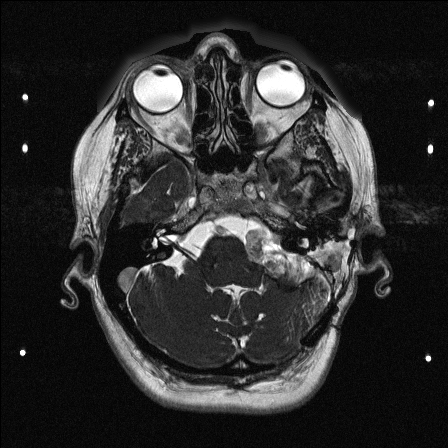
Stereotactic planning MRI (1.5 T), axial, 54-year-old female patient. Standard radiological display.
Heavily T2-weighted 3D CISS, slice 27 of 80 (counted upward, 1.5 mm apart).
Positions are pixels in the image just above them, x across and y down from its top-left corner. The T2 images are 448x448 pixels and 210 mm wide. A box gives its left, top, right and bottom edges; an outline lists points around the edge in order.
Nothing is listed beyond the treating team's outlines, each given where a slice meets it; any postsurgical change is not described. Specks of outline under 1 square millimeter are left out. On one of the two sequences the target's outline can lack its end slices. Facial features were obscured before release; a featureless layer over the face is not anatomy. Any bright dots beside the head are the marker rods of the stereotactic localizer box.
There is a left-sided vestibular schwannoma, 2 parts, outline (277,236), (276,243), (265,247), (263,251), (263,256), (260,261), (250,261), (244,248), (245,236), (247,232), (256,229), (261,230), (264,233); box (x1=264 y1=261 x2=276 y2=269).
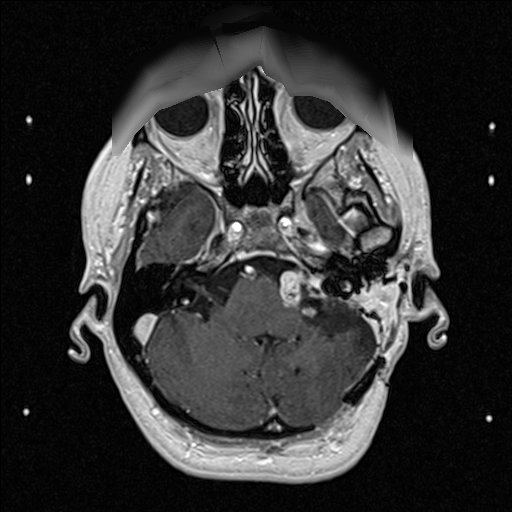
Post-gadolinium T1-weighted image at about the same level (slice 33 of 120).
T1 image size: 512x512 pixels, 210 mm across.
Tumor: 2 parts, outline (282,303), (279,290), (280,277), (284,272), (296,270), (322,276), (323,281), (321,284), (315,286), (303,286), (302,287), (301,299), (298,305), (289,308), (286,307); box (x1=301 y1=307 x2=316 y2=317). It enhances unevenly, with darker areas inside.
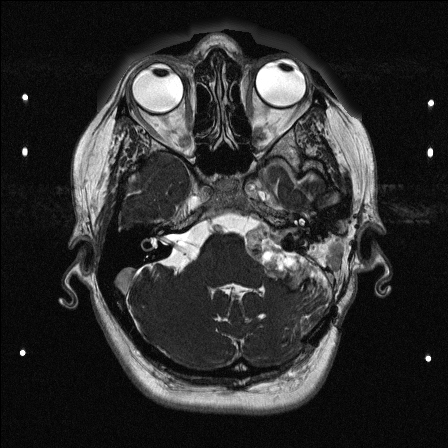
Next slice up, heavily T2-weighted 3D CISS (28 of 80).
Tumor: 2 parts, outline (285,233), (280,244), (266,244), (261,260), (252,260), (246,254), (244,249), (246,235), (249,230), (258,226), (264,226), (273,230), (282,231); box (x1=267 y1=256 x2=278 y2=269).
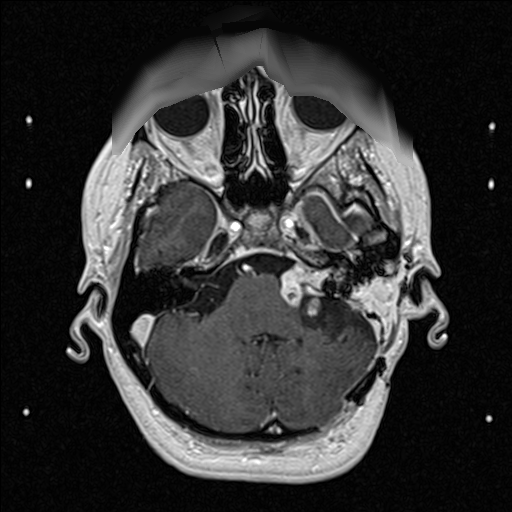
Post-gadolinium T1-weighted image at about the same level (slice 34 of 120).
Tumor: 2 parts, outline (280,295), (281,276), (295,265), (301,265), (310,270), (322,271), (328,274), (320,288), (306,287), (304,289), (299,307), (288,305); outline (318,298), (319,301), (317,314), (316,315), (310,316), (307,314), (308,305), (312,299), (315,298). The lesion enhances.
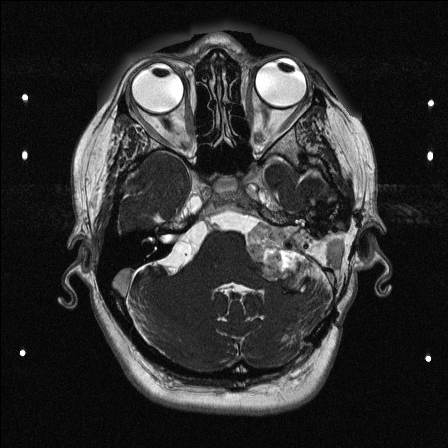
Next slice up, heavily T2-weighted 3D CISS (29 of 80).
Tumor: 2 parts, outline (292,239), (289,248), (285,248), (259,257), (255,261), (245,249), (249,231), (259,223), (274,227), (286,229), (290,231); box (x1=271 y1=261 x2=287 y2=271).
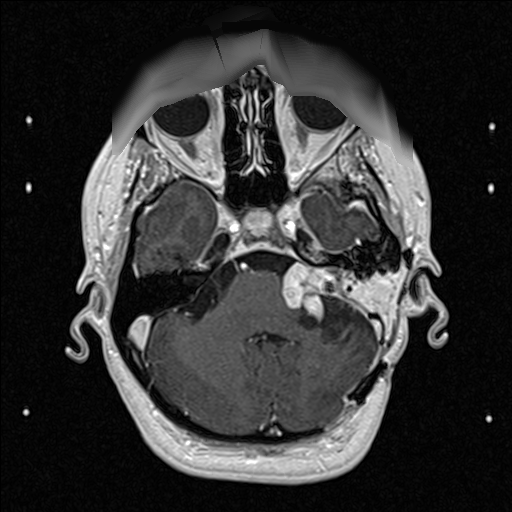
Post-gadolinium T1-weighted image at about the same level (slice 35 of 120).
Tumor: outline (320,320), (310,314), (290,309), (286,305), (281,292), (283,278), (294,263), (304,263), (310,267), (330,270), (338,283), (332,307), (327,315). On this slice it is 26 mm along its longest axis and 23 mm across.
These levels pass through the middle part of a left vestibular schwannoma that spans 20 mm from bottom to top.